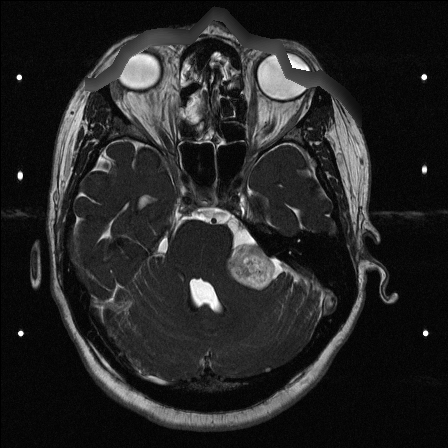
Axial MRI of the head at 1.5 T in a 48-year-old woman, acquired for Gamma Knife radiosurgery planning. The patient's right is on the left of the image.
Slice 43 of 80, high-resolution T2-weighted (CISS) (1.5 mm spacing, numbered from below).
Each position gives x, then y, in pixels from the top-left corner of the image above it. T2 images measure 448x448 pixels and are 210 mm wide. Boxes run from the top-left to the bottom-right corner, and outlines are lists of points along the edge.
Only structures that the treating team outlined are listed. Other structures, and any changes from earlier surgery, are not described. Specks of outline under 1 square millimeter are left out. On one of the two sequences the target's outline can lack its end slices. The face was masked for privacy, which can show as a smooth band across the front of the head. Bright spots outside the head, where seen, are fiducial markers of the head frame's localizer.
On the patient's left side there is an acoustic neuroma (vestibular schwannoma): box {"left": 229, "top": 245, "right": 274, "bottom": 288}. It measures 22 x 19 mm on this slice (longest diameter and the width at right angles to it). Compared with the bright fluid it appears gray.
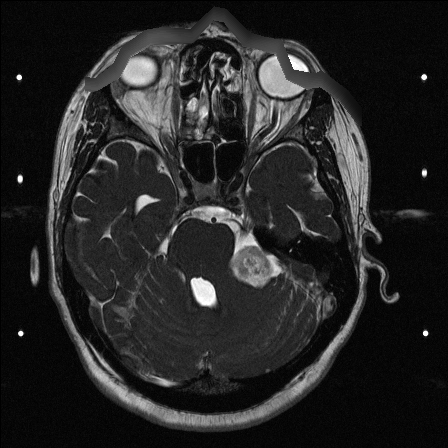
High-resolution T2-weighted (CISS), one slice higher (44/80).
Tumor: box {"left": 231, "top": 246, "right": 271, "bottom": 286}. It measures 20 x 18 mm on this slice (longest diameter and the width at right angles to it). Compared with the bright fluid it appears gray.
These levels pass through the upper part of the tumor, which is 26 mm tall in all.